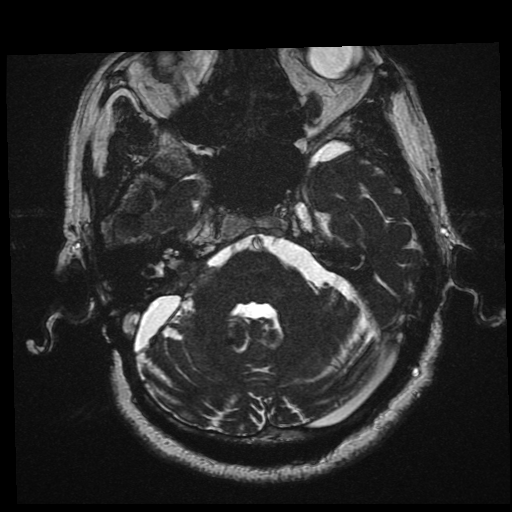
Routine MRI of the internal auditory meatuses and cerebellopontine angles, axial plane, 1.5 T, female patient. The patient's left is on the viewer's right.
High-resolution T2-weighted (FIESTA) image, slice 43/64 from the bottom; slice spacing 0.5 mm.
FINDINGS:
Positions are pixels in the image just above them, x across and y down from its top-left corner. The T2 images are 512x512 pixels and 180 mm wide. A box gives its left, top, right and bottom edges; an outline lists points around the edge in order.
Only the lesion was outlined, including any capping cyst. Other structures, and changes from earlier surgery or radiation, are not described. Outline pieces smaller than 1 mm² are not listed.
Vestibular schwannoma on the right, outline (204, 262), (191, 261), (189, 263), (179, 264), (175, 269), (174, 279), (165, 288), (165, 293), (171, 294), (177, 291), (186, 291), (203, 271). On this slice it is 18 mm along its longest axis and 8.9 mm across. It is darker than the cerebrospinal fluid.
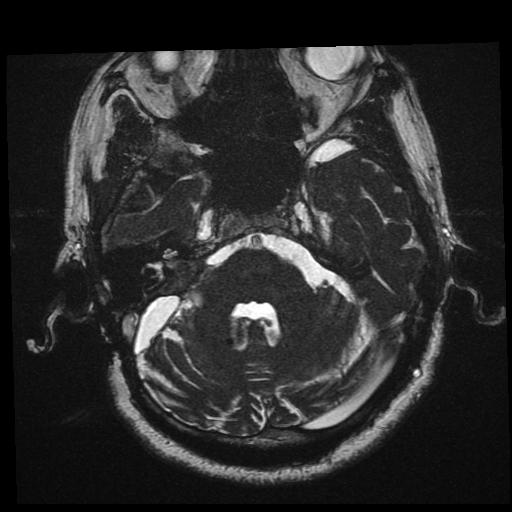
Slice 45 of 64.
The tumor on this image: outline (205, 264), (202, 261), (192, 260), (181, 262), (178, 265), (177, 273), (174, 276), (173, 280), (168, 285), (165, 285), (160, 294), (185, 293), (191, 286), (194, 286), (200, 281), (200, 277), (205, 272). On this slice it is 19 mm along its longest axis and 9.8 mm across. Compared with the bright fluid it appears gray.
IMPRESSION:
These levels pass through the lower part of a right vestibular schwannoma that spans 12 mm from bottom to top.